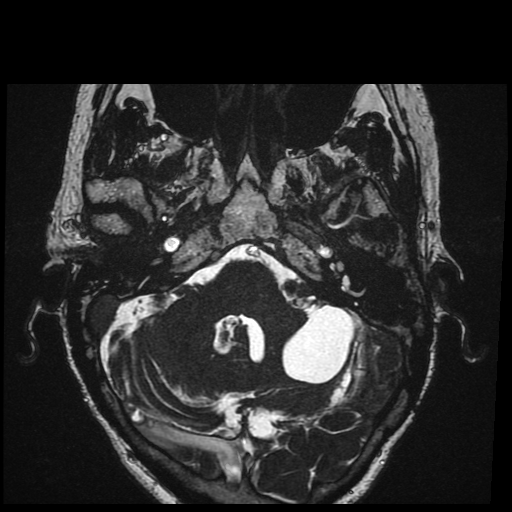
Axial MRI of the internal auditory canals at 1.5 T in a woman, from routine clinical care. The patient's right is on the left of the image.
FIESTA, slice 37 of 72 (counted upward, 0.5 mm apart).
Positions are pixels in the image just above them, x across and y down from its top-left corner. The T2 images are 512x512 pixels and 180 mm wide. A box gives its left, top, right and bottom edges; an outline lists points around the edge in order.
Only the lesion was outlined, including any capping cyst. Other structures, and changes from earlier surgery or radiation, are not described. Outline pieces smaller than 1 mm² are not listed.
Acoustic neuroma (vestibular schwannoma) on the left, outline [288, 278], [282, 284], [282, 290], [290, 298], [305, 300], [310, 309], [309, 319], [285, 349], [284, 367], [295, 380], [329, 383], [347, 357], [351, 319], [339, 308], [321, 306], [307, 284]. Longest in-plane diameter 40 mm, perpendicular width 28 mm.
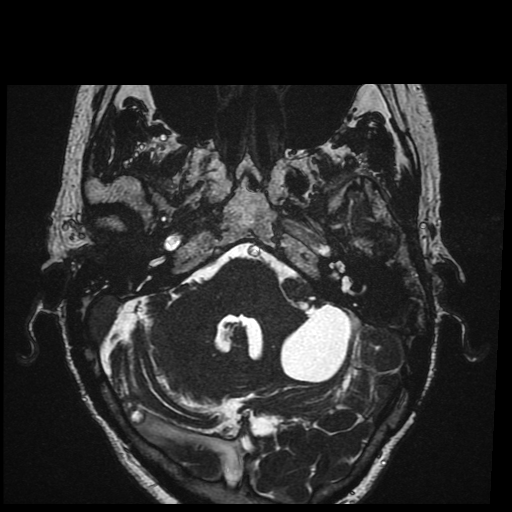
Slice 39 of 72.
The tumor on this image: outline [284, 279], [282, 288], [286, 297], [298, 303], [309, 303], [311, 307], [304, 325], [282, 346], [281, 370], [300, 381], [323, 383], [337, 372], [346, 358], [351, 319], [342, 308], [316, 298], [307, 282], [299, 278]. Longest in-plane diameter 39 mm, perpendicular width 29 mm.
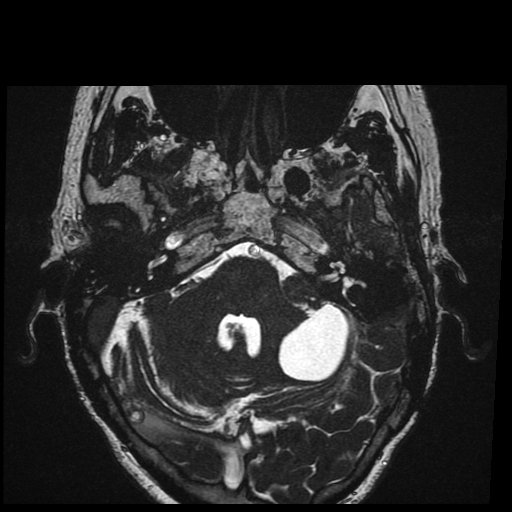
Slice 41 of 72.
The tumor on this image: outline [296, 273], [285, 279], [283, 292], [288, 300], [307, 306], [309, 317], [284, 336], [280, 365], [290, 378], [324, 380], [343, 356], [348, 340], [348, 319], [341, 309], [321, 300], [319, 277]. Longest in-plane diameter 39 mm, perpendicular width 27 mm.
Largest axial size 40 x 28 mm, craniocaudal extent 30 mm, volume 10.3 cm³ (from the T2 outlines on all slices).